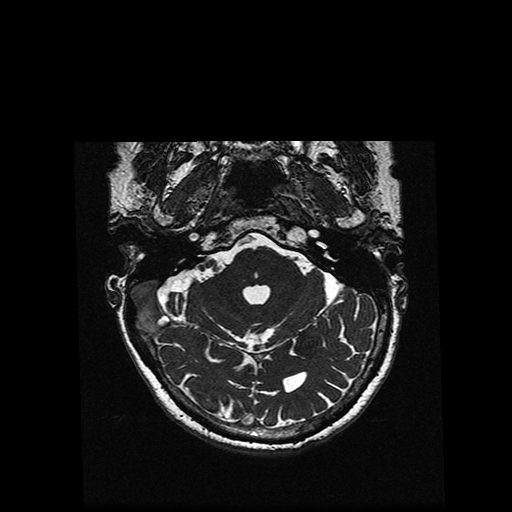
Axial 1.5 T MRI through the temporal bones and posterior fossa of a female patient; standard radiological display.
Heavily T2-weighted 3D FIESTA image, slice 61/144 from the bottom; slice spacing 0.4 mm.
FINDINGS:
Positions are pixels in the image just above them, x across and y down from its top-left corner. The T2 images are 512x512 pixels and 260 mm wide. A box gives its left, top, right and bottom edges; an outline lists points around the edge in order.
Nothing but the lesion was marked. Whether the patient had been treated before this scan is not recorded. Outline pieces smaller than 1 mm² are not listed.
There is a right-sided vestibular schwannoma, box (x1=206 y1=260 x2=215 y2=268). It measures 5.4 x 3.6 mm on this slice (longest diameter and the width at right angles to it). This is the lowest slice with a tumor outline.
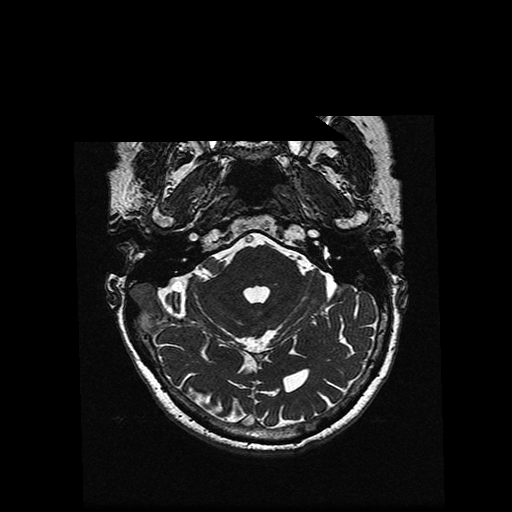
Slice 64 of 144, 1.2 mm higher.
Schwannoma, box (x1=203 y1=257 x2=223 y2=275). It measures 10 x 9.6 mm on this slice (longest diameter and the width at right angles to it). Its signal is lower than that of CSF on this sequence.
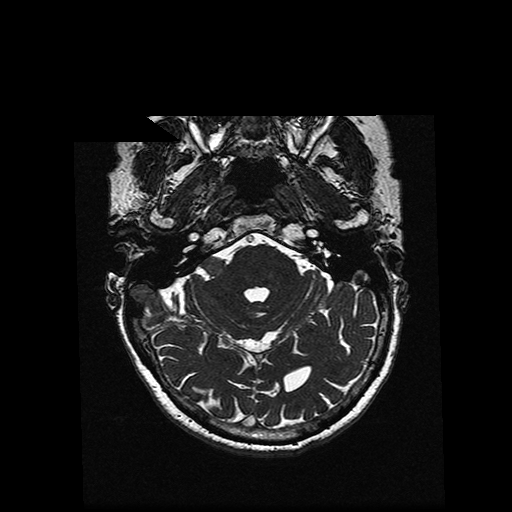
Slice 67 of 144, 1.2 mm higher.
Schwannoma, box (x1=200 y1=257 x2=227 y2=279). It measures 14 x 11 mm on this slice (longest diameter and the width at right angles to it). Its signal is lower than that of CSF on this sequence.
IMPRESSION:
These levels pass through the lower part of a right vestibular schwannoma that spans 14 mm from bottom to top.